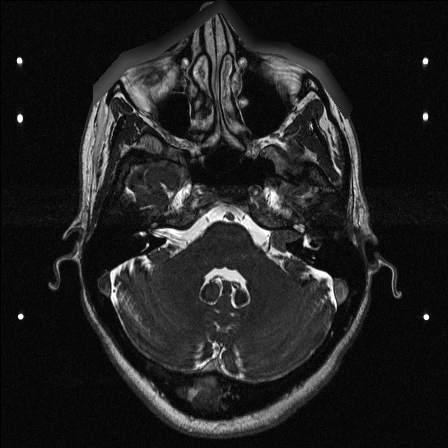
Stereotactic planning MRI (1.5 T), axial, 50-year-old woman. Standard radiological display.
High-resolution T2-weighted (CISS) image, slice 32/80 from the bottom; slice spacing 1.5 mm.
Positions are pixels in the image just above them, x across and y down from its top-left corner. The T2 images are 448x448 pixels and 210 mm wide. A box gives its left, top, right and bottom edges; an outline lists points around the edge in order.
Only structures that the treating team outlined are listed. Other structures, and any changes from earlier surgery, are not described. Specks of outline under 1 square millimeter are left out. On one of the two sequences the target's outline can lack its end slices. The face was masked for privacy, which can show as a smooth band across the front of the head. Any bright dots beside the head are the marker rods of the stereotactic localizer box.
Left vestibular schwannoma: outline (x=300, y=236), (x=294, y=241), (x=285, y=243), (x=286, y=251), (x=284, y=253), (x=274, y=249), (x=269, y=242), (x=269, y=237), (x=274, y=231), (x=291, y=231). On this slice it is 15 mm along its longest axis and 11 mm across. Compared with the bright fluid it appears gray.
The left cochlea: box x1=293, y1=224, x2=304, y2=233.
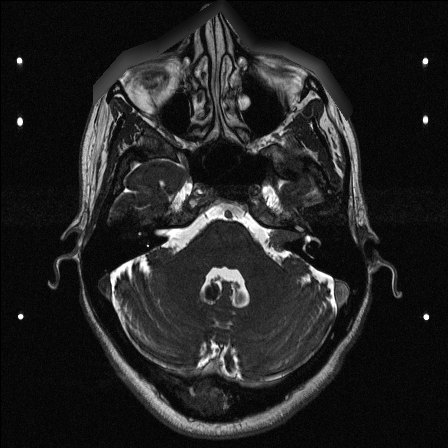
Slice 33 of 80, high-resolution T2-weighted (CISS).
Tumor: outline (x=300, y=234), (x=300, y=236), (x=298, y=238), (x=287, y=241), (x=282, y=245), (x=283, y=249), (x=282, y=252), (x=277, y=252), (x=271, y=248), (x=269, y=243), (x=269, y=237), (x=271, y=232), (x=276, y=230), (x=291, y=231). On this slice it is 15 mm along its longest axis and 11 mm across.
The left cochlea: box x1=296, y1=226, x2=303, y2=231.
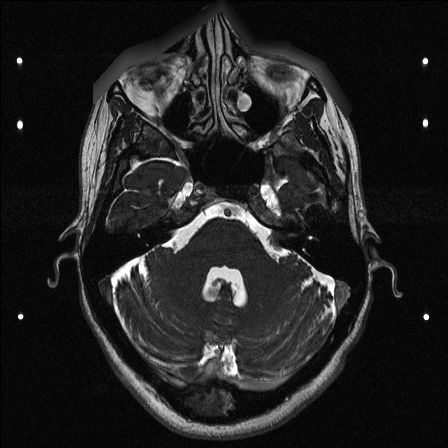
Slice 34 of 80, high-resolution T2-weighted (CISS).
Tumor: box x1=274, y1=233, x2=289, y2=244. On this slice it is 7.2 mm along its longest axis and 5.1 mm across.
These levels pass through the middle part of a left vestibular schwannoma that spans 7.5 mm from bottom to top.
At their closest over all slices, the outlines of the tumor and the cochlea are 1.3 mm apart.